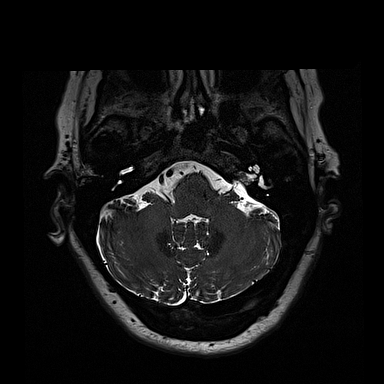
Routine clinical MRI of the inner ear region (axial, 3 T), woman; right side of the patient on the left.
High-resolution T2-weighted (SPACE) image, slice 30/64 from the bottom; slice spacing 0.5 mm.
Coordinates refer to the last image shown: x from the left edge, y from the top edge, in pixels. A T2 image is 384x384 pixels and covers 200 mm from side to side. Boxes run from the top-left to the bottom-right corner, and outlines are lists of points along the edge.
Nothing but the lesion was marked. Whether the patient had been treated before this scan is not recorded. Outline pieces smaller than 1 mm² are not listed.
Left vestibular schwannoma: outline (240 174), (240 181), (243 184), (245 184), (246 186), (249 183), (251 183), (252 181), (255 181), (255 180), (252 180), (251 178), (248 178), (245 173). Longest in-plane diameter 8.5 mm, perpendicular width 5.8 mm. It is darker than the cerebrospinal fluid.
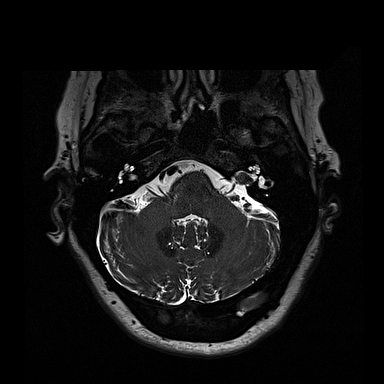
Slice 32 of 64, 1 mm higher.
Tumor: box {"x1": 236, "y1": 173, "x2": 253, "y2": 184}. Longest in-plane diameter 9.5 mm, perpendicular width 6.4 mm. Compared with the bright fluid it appears gray.
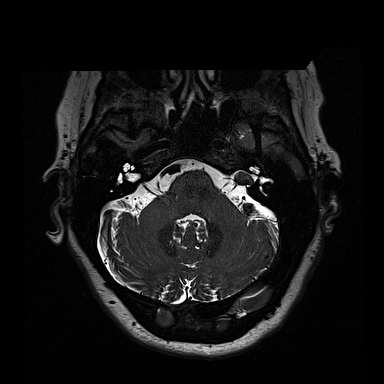
Slice 34 of 64, 1 mm higher.
Tumor: box {"x1": 235, "y1": 172, "x2": 254, "y2": 185}. Longest in-plane diameter 11 mm, perpendicular width 7.4 mm. It is darker than the cerebrospinal fluid.
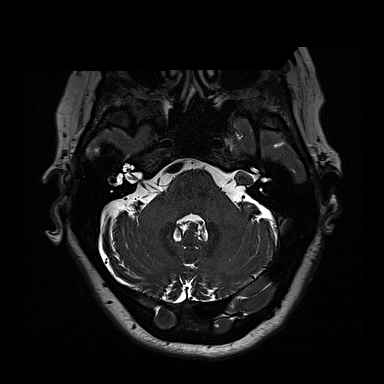
Slice 36 of 64, 1 mm higher.
Tumor: box {"x1": 235, "y1": 171, "x2": 253, "y2": 186}. Longest in-plane diameter 10 mm, perpendicular width 8.1 mm. Compared with the bright fluid it appears gray.
The tumor is at its widest on slice 34: 11 x 7.4 mm. Over all slices it is 7 mm tall, with a volume of 0.28 cm³.